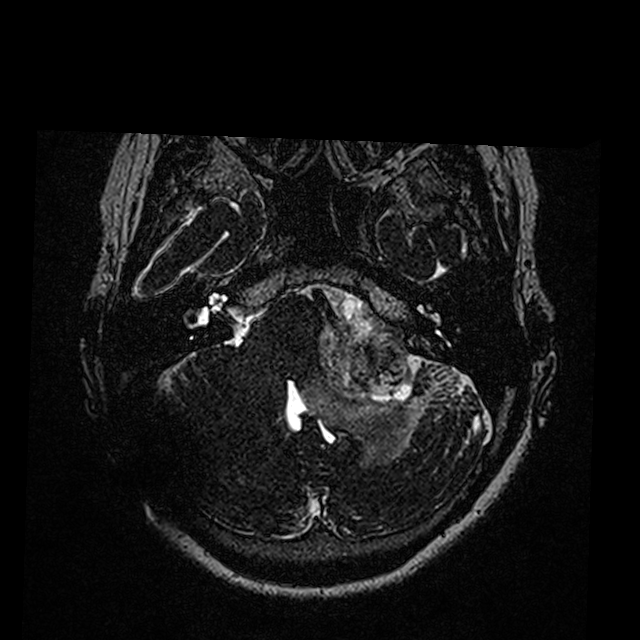
Axial 1.5 T MRI through the temporal bones and posterior fossa of a woman; standard radiological display.
Slice 53 of 104, high-resolution T2-weighted (SPACE) (0.6 mm spacing, numbered from below).
Findings:
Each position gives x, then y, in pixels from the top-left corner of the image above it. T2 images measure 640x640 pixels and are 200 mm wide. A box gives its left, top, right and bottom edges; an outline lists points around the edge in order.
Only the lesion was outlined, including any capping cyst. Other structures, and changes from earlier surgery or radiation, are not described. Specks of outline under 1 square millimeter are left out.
On the patient's left side there is a vestibular schwannoma: box left=318, top=294, right=415, bottom=405. Longest in-plane diameter 39 mm, perpendicular width 29 mm.
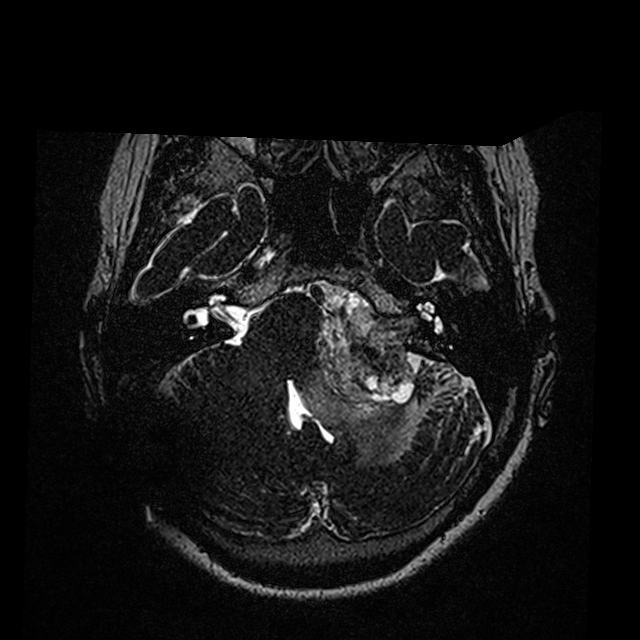
1.2 mm higher: slice 55/104.
Tumor: box left=317, top=286, right=419, bottom=404. Longest in-plane diameter 42 mm, perpendicular width 34 mm.
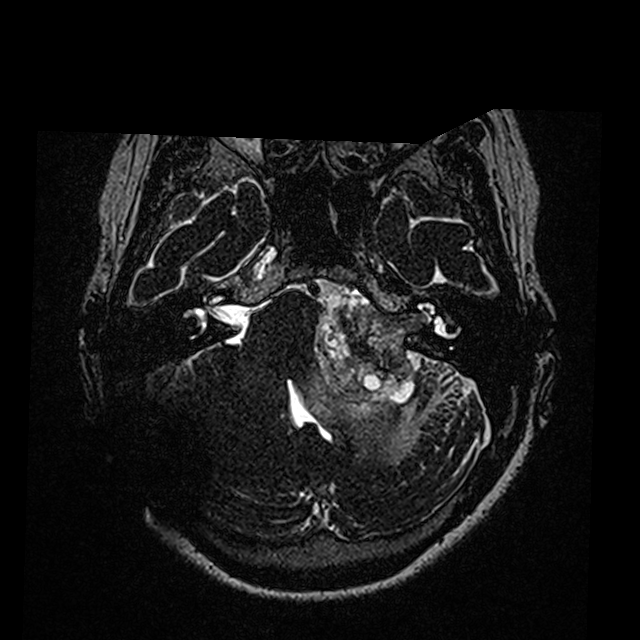
1.2 mm higher: slice 57/104.
Tumor: box left=313, top=291, right=426, bottom=405. Longest in-plane diameter 41 mm, perpendicular width 37 mm.
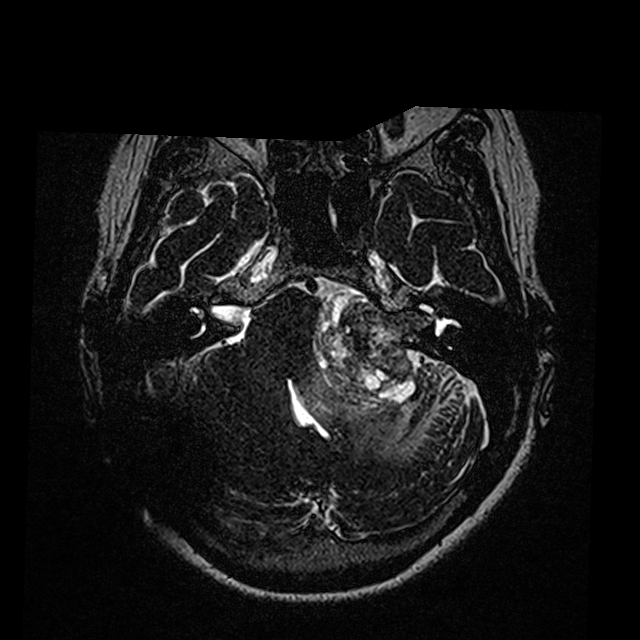
1.2 mm higher: slice 59/104.
Tumor: box left=313, top=290, right=434, bottom=407. Longest in-plane diameter 42 mm, perpendicular width 39 mm.
IMPRESSION:
These levels pass through the middle part of the tumor, which is 44 mm tall in all.